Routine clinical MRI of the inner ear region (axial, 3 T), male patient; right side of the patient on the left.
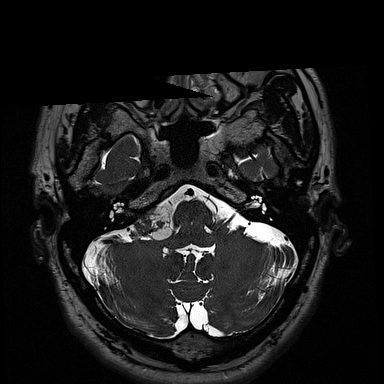
High-resolution T2-weighted (SPACE), slice 25 of 60 (counted upward, 0.5 mm apart).
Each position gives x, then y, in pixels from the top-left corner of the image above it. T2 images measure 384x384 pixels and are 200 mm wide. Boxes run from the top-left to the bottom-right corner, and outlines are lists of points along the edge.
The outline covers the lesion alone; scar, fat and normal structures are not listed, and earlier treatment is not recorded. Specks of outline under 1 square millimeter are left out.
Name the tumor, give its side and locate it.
Right vestibular schwannoma: 2 parts, box {"x1": 134, "y1": 206, "x2": 173, "y2": 240}; box {"x1": 125, "y1": 211, "x2": 133, "y2": 217}. Its signal is lower than that of CSF on this sequence.
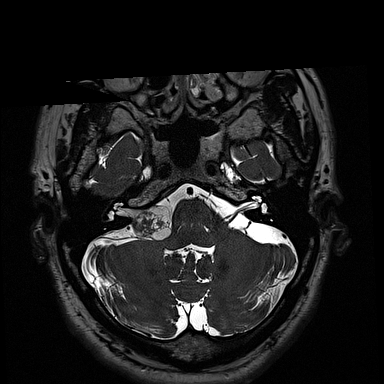
1 mm higher: slice 27/60.
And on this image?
Schwannoma, box {"x1": 116, "y1": 205, "x2": 172, "y2": 241}. Longest in-plane diameter 32 mm, perpendicular width 21 mm.
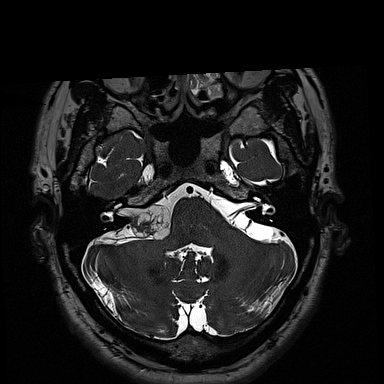
1 mm higher: slice 29/60.
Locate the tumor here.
Schwannoma, box {"x1": 117, "y1": 204, "x2": 171, "y2": 241}. Longest in-plane diameter 30 mm, perpendicular width 21 mm.
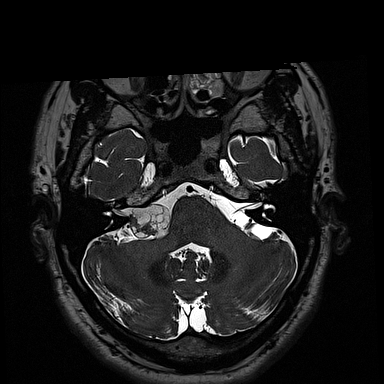
1 mm higher: slice 31/60.
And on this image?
Schwannoma, box {"x1": 121, "y1": 204, "x2": 170, "y2": 239}. Longest in-plane diameter 27 mm, perpendicular width 21 mm. Compared with the bright fluid it appears gray.
Largest axial size 32 x 21 mm, craniocaudal extent 20 mm, volume 4.1 cm³ (from the T2 outlines on all slices).